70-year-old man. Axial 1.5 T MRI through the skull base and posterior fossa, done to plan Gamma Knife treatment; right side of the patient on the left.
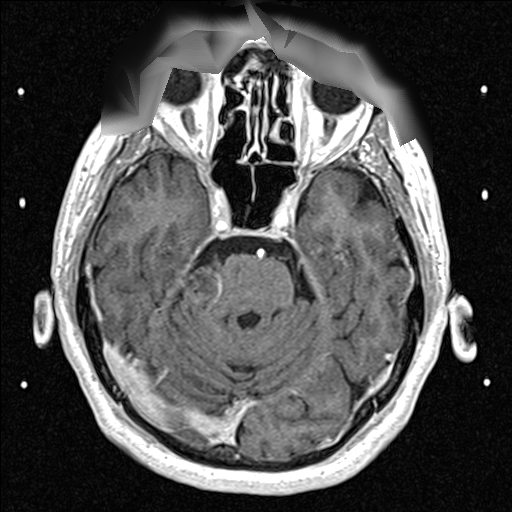
Slice 41 of 120, post-gadolinium T1-weighted (1.5 mm spacing, numbered from below).
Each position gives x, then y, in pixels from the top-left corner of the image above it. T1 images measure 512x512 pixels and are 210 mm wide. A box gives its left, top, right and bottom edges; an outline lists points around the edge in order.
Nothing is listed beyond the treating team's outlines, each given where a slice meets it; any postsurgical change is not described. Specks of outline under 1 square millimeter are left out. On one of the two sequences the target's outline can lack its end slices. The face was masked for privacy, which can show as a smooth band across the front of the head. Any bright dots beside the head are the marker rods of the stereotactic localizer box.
Vestibular schwannoma (acoustic neuroma) on the right, outline [205,264], [211,265], [221,273], [224,285], [221,296], [211,305], [190,304], [185,300], [183,295], [183,283], [193,271], [200,268]. Longest in-plane diameter 18 mm, perpendicular width 16 mm. The enhancement is patchy, and part of the lesion stays darker.
This level passes through the upper part of the tumor, which is 28 mm tall in all.